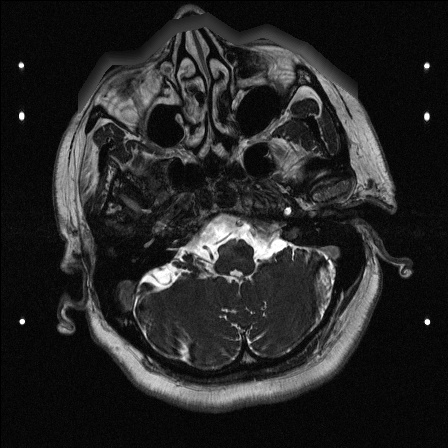
Axial MRI of the head at 1.5 T in a 69-year-old female patient, acquired for Gamma Knife radiosurgery planning. The patient's right is on the left of the image.
CISS, slice 26 of 80 (counted upward, 1.5 mm apart).
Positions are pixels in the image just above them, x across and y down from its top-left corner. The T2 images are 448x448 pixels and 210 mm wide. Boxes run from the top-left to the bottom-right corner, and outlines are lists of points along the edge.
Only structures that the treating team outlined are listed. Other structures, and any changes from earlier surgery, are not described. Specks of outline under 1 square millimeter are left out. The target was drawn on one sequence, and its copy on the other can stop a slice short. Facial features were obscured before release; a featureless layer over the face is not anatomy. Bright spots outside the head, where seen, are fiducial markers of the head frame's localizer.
The right cochlea: box [144, 239, 153, 247].
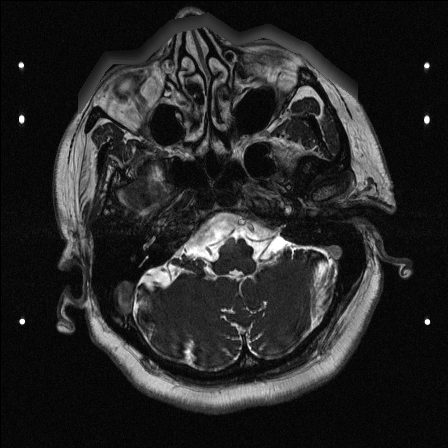
Slice 27 of 80, CISS.
The right cochlea: box [148, 236, 156, 246].
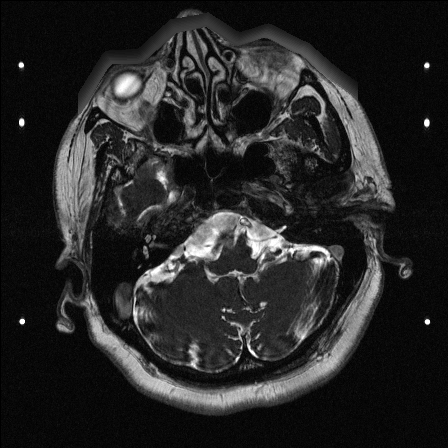
Slice 28 of 80, CISS.
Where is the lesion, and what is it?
There is a right-sided vestibular schwannoma, box [168, 245, 182, 256]. On this slice it is 6.5 mm along its longest axis and 4.7 mm across.
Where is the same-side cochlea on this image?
The right cochlea: 2 parts, box [145, 235, 151, 243]; box [153, 235, 156, 240].
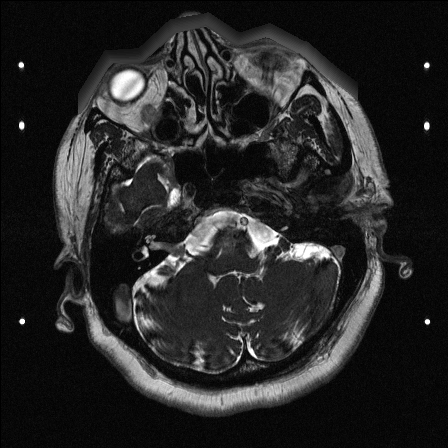
Slice 29 of 80, CISS.
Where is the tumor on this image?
The tumor on this image: box [158, 242, 186, 257]. On this slice it is 13 mm along its longest axis and 6.8 mm across. Its signal is lower than that of CSF on this sequence.
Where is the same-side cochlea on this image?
The right cochlea: box [145, 235, 155, 243].
These levels pass through the lower part of a right vestibular schwannoma that spans 10 mm from bottom to top.
The shortest distance from the tumor to the cochlea, over all slices, is 3 mm.